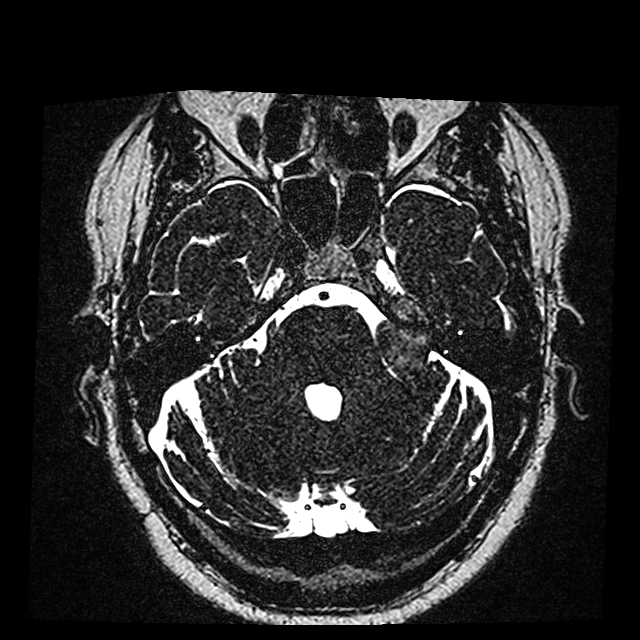
Axial MRI of the internal auditory canals at 1.5 T in a male patient, from routine clinical care. The patient's right is on the left of the image.
T2-weighted 3D SPACE image, slice 46/72 from the bottom; slice spacing 0.6 mm.
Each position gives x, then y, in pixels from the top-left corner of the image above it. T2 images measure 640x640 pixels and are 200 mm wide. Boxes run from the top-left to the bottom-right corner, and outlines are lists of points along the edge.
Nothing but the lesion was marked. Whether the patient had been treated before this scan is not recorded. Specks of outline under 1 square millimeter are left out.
There is a left-sided vestibular schwannoma, outline [380, 320], [376, 332], [384, 365], [390, 374], [399, 381], [414, 379], [420, 374], [427, 361], [428, 351], [432, 344], [430, 333], [424, 328], [403, 330], [388, 319]. On this slice it is 21 mm along its longest axis and 17 mm across. It is darker than the cerebrospinal fluid.
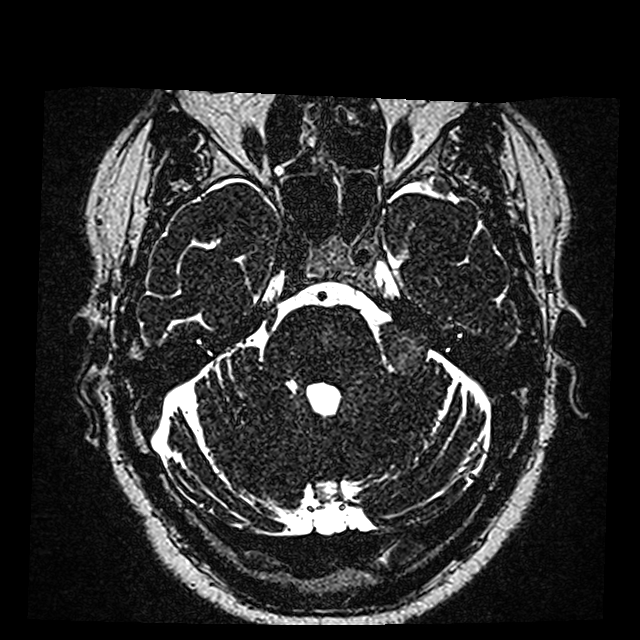
Slice 48 of 72.
The tumor on this image: outline [385, 323], [381, 326], [381, 339], [388, 361], [403, 376], [415, 377], [425, 364], [429, 346], [428, 337], [425, 333], [420, 333], [400, 323]. On this slice it is 19 mm along its longest axis and 14 mm across.
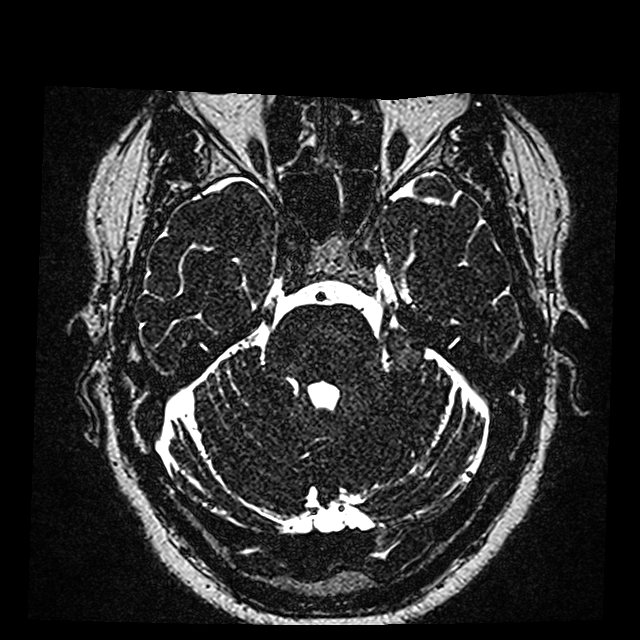
Slice 50 of 72.
The tumor on this image: outline [389, 333], [386, 340], [386, 349], [389, 359], [395, 367], [401, 371], [413, 372], [420, 369], [423, 366], [425, 359], [424, 343], [420, 339], [415, 338], [404, 331], [394, 331]. On this slice it is 15 mm along its longest axis and 12 mm across. Compared with the bright fluid it appears gray.
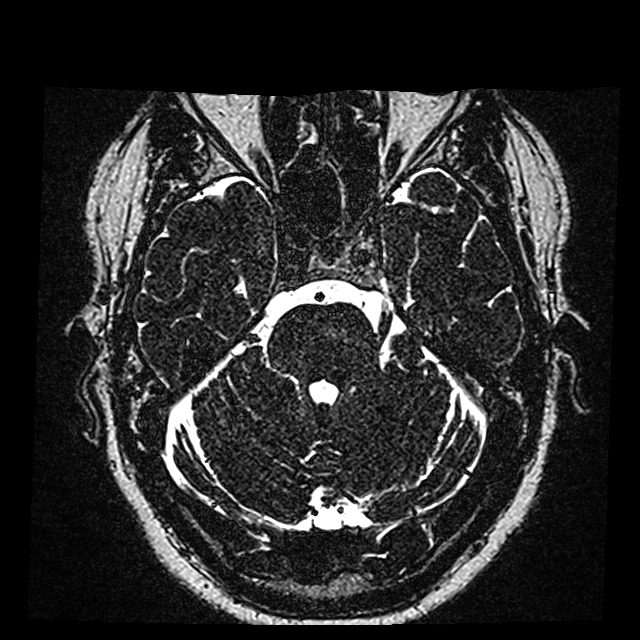
Slice 52 of 72.
The tumor on this image: outline [406, 329], [404, 333], [398, 336], [394, 336], [391, 339], [393, 352], [395, 353], [399, 364], [401, 364], [405, 368], [411, 368], [419, 360], [425, 359], [425, 355], [421, 351], [420, 340], [409, 329]. On this slice it is 12 mm along its longest axis and 11 mm across. Its signal is lower than that of CSF on this sequence.
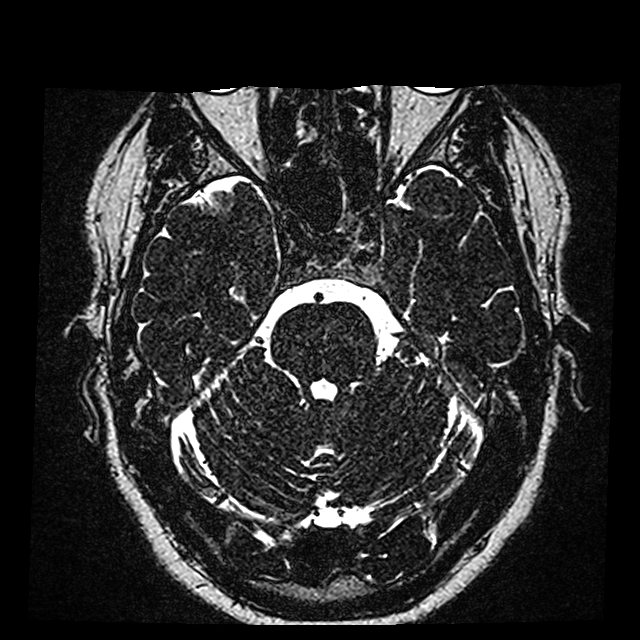
Slice 54 of 72.
The tumor on this image: box left=402, top=345, right=416, bottom=358. On this slice it is 4.9 mm along its longest axis and 4.3 mm across.
These levels pass through the upper part of a left vestibular schwannoma that spans 19 mm from bottom to top.